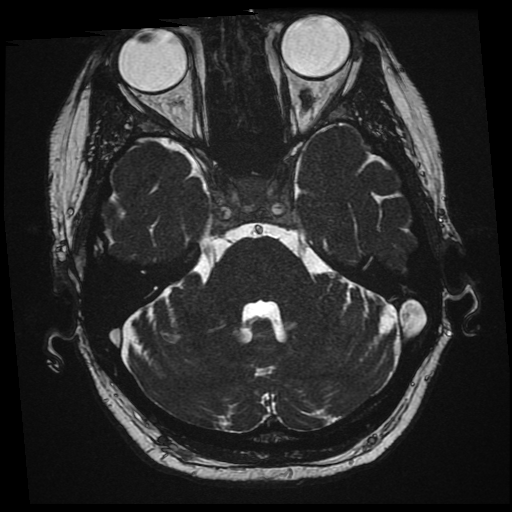
Routine MRI of the internal auditory meatuses and cerebellopontine angles, axial plane, 1.5 T, female patient. The patient's left is on the viewer's right.
Slice 43 of 64, FIESTA (0.5 mm spacing, numbered from below).
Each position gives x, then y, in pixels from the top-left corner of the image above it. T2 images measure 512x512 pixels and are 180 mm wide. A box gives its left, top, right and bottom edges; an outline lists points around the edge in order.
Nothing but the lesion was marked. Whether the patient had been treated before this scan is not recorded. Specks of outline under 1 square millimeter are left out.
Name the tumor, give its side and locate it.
Vestibular schwannoma on the right, box left=182, top=273, right=202, bottom=296. On this slice it is 8.4 mm along its longest axis and 7.4 mm across. Compared with the bright fluid it appears gray.
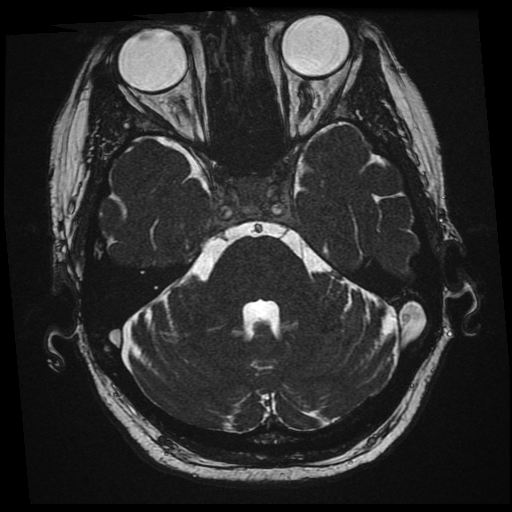
1 mm higher: slice 45/64.
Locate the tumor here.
Tumor: box left=185, top=276, right=197, bottom=289. On this slice it is 5.7 mm along its longest axis and 4.5 mm across. The tumor's outline ends on this slice.
These levels pass through the upper part of a right vestibular schwannoma that spans 8.5 mm from bottom to top.